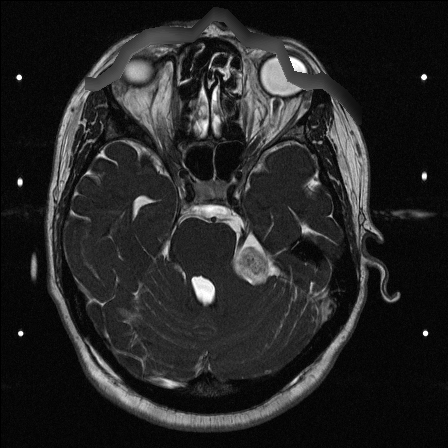
Axial MRI of the head at 1.5 T in a 48-year-old female patient, acquired for Gamma Knife radiosurgery planning. The patient's right is on the left of the image.
Slice 45 of 80, thin-slice T2-weighted CISS (1.5 mm spacing, numbered from below).
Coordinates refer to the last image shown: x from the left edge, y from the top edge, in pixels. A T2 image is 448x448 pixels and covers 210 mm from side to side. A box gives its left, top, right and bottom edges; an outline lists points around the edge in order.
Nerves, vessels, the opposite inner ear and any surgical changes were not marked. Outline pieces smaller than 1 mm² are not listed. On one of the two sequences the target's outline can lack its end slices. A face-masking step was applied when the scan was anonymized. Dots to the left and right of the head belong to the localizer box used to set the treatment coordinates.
On the patient's left side there is an acoustic neuroma (vestibular schwannoma): box x1=234, y1=247, x2=269, y2=284. It measures 18 x 15 mm on this slice (longest diameter and the width at right angles to it). Its signal is lower than that of CSF on this sequence.
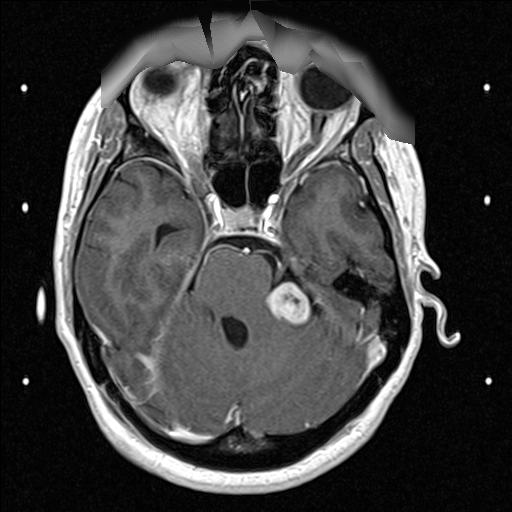
Nearly the same level, post-gadolinium T1-weighted, slice 48/120.
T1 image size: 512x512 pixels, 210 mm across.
Schwannoma, box x1=269, y1=282, x2=310, y2=325. It measures 19 x 15 mm on this slice (longest diameter and the width at right angles to it). The lesion enhances.
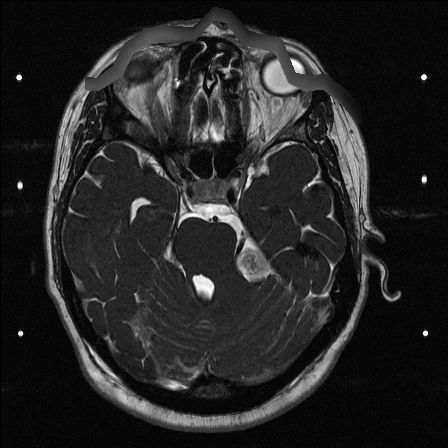
Slice 46 of 80, thin-slice T2-weighted CISS.
Schwannoma, box x1=236, y1=250, x2=267, y2=281. It measures 16 x 13 mm on this slice (longest diameter and the width at right angles to it).
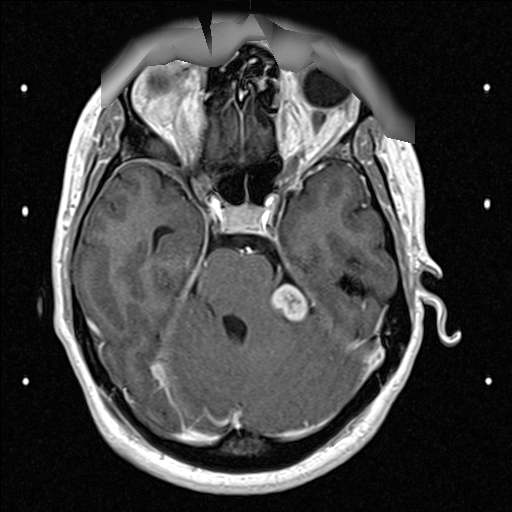
Nearly the same level, post-gadolinium T1-weighted, slice 49/120.
Schwannoma, box x1=271, y1=285, x2=308, y2=322. It measures 17 x 14 mm on this slice (longest diameter and the width at right angles to it).
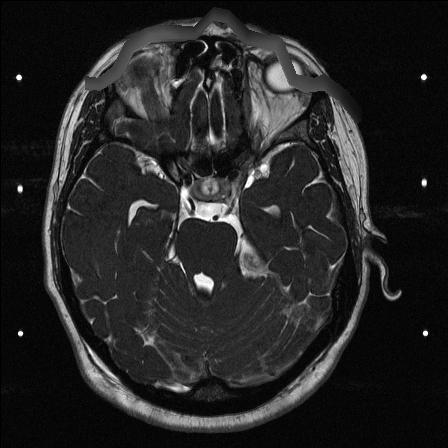
Slice 47 of 80, thin-slice T2-weighted CISS.
Schwannoma, box x1=239, y1=251, x2=264, y2=277. It measures 13 x 10 mm on this slice (longest diameter and the width at right angles to it).
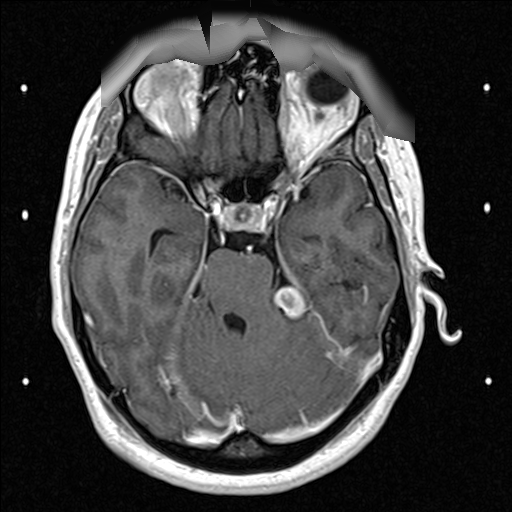
Nearly the same level, post-gadolinium T1-weighted, slice 50/120.
Schwannoma, box x1=275, y1=287, x2=307, y2=319. It measures 14 x 12 mm on this slice (longest diameter and the width at right angles to it). It is bright after contrast.
These levels pass through the upper part of the tumor, which is 26 mm tall in all.